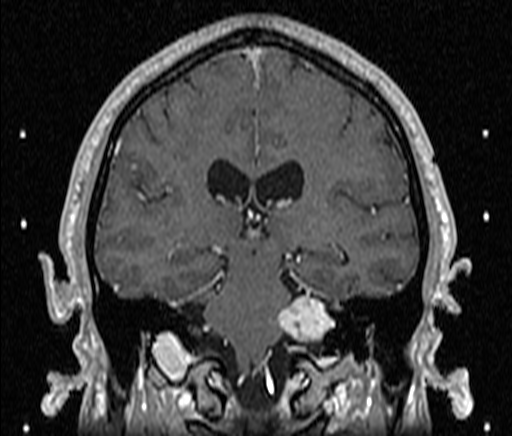
Stereotactic planning MRI (1.5 T), 60-year-old man, reformatted in the coronal plane from axial slices. Superior is up; the patient's left is on the viewer's right.
Coronal view 1/3 (anterior first), T1-weighted with contrast.
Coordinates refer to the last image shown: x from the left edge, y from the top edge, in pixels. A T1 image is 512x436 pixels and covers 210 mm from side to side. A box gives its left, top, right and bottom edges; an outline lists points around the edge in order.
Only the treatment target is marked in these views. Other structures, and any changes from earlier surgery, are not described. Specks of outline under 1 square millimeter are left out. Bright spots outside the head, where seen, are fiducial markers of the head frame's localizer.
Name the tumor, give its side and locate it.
On the patient's left side there is a vestibular schwannoma: box left=278, top=296, right=335, bottom=342. Transverse 23 mm, craniocaudal 19 mm in this plane. It is bright after contrast.
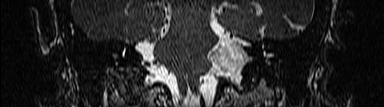
The same plane, high-resolution T2-weighted.
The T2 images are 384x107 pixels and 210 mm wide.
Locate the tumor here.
The tumor on this image: box left=208, top=39, right=251, bottom=73. Transverse 24 mm, craniocaudal 19 mm in this plane.
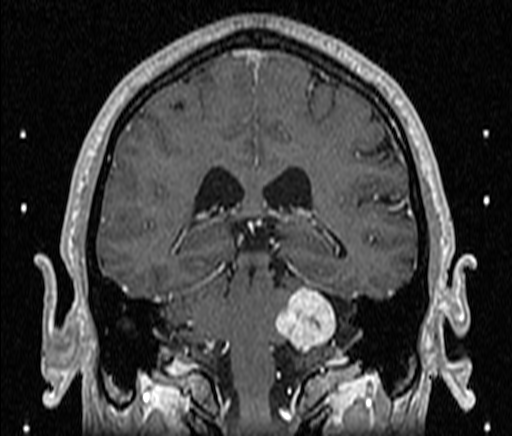
Coronal view 2/3 (anterior first), T1-weighted with contrast.
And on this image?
The tumor on this image: box left=275, top=288, right=335, bottom=353. Transverse 25 mm, craniocaudal 27 mm in this plane. The lesion enhances.
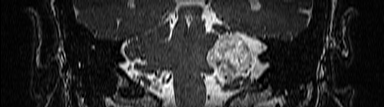
The same plane, high-resolution T2-weighted.
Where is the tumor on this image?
The tumor on this image: box left=206, top=33, right=251, bottom=81. Transverse 25 mm, craniocaudal 26 mm in this plane.
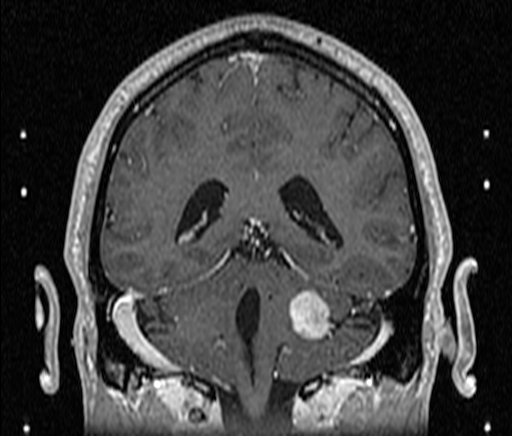
Coronal view 3/3 (anterior first), T1-weighted with contrast.
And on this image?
The tumor on this image: box left=289, top=291, right=330, bottom=339. Transverse 17 mm, craniocaudal 20 mm in this plane. Enhancement is strong and mostly uniform.
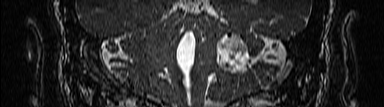
The same plane, high-resolution T2-weighted.
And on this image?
The tumor on this image: box left=217, top=35, right=247, bottom=71. Transverse 16 mm, craniocaudal 20 mm in this plane.
From the outlines on all axial T1 slices, the tumor spans 26 mm from side to side, 27 mm from front to back and 27 mm from bottom to top; its volume is 6.8 cm³.